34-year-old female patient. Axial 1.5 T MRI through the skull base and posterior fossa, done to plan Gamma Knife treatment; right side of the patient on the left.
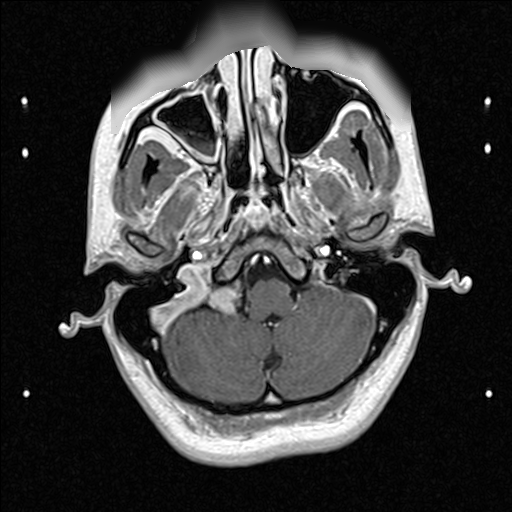
Contrast-enhanced T1-weighted 3D gradient-echo, slice 35 of 120 (counted upward, 1.5 mm apart).
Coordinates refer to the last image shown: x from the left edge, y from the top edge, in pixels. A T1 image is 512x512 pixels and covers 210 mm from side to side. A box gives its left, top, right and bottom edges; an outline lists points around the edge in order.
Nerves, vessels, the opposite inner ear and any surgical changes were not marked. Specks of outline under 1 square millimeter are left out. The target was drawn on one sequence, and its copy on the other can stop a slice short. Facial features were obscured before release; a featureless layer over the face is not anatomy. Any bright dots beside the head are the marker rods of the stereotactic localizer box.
On the patient's right side there is an acoustic neuroma (vestibular schwannoma): outline (239, 280), (240, 282), (240, 287), (238, 298), (232, 301), (235, 308), (234, 313), (231, 314), (226, 313), (222, 310), (214, 308), (209, 303), (210, 297), (213, 293), (229, 286), (236, 281). Longest in-plane diameter 16 mm, perpendicular width 12 mm. It is bright after contrast.
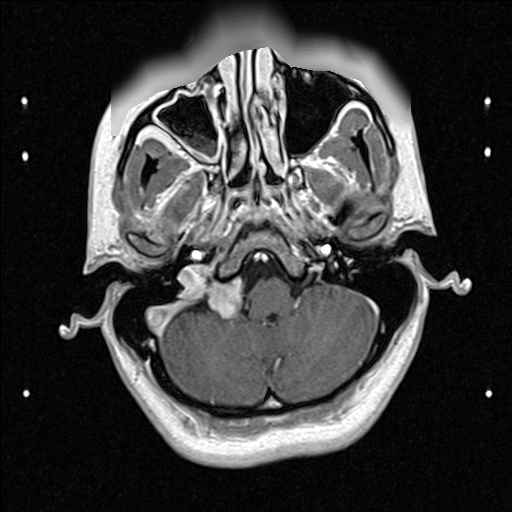
Contrast-enhanced T1-weighted 3D gradient-echo, one slice higher (36/120).
Tumor: outline (240, 278), (241, 281), (240, 293), (242, 299), (241, 306), (230, 318), (223, 318), (217, 311), (212, 309), (208, 302), (209, 295), (206, 292), (208, 288), (212, 287), (214, 282), (221, 285), (228, 284), (238, 278). Longest in-plane diameter 18 mm, perpendicular width 16 mm. It enhances strongly and fairly evenly.
These levels pass through the lower part of a right acoustic neuroma (vestibular schwannoma) that spans 28 mm from bottom to top.